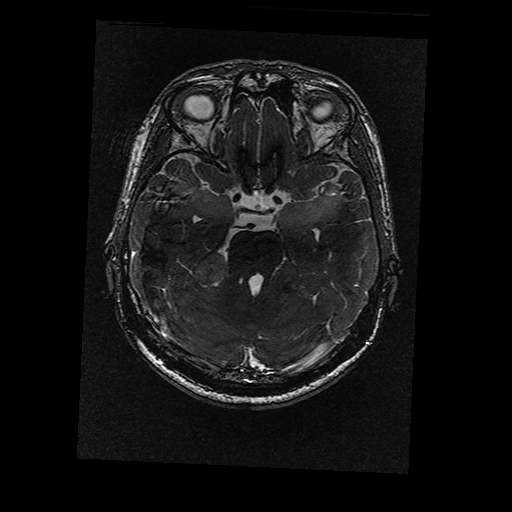
Routine MRI of the internal auditory meatuses and cerebellopontine angles, axial plane, 1.5 T, man. The patient's left is on the viewer's right.
High-resolution T2-weighted (FIESTA), slice 120 of 144 (counted upward, 0.4 mm apart).
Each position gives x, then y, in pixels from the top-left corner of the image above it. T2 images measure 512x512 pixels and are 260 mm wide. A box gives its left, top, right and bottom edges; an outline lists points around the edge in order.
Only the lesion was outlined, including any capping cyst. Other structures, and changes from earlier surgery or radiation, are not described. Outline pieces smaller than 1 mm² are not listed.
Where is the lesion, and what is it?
Acoustic neuroma (vestibular schwannoma) on the right, outline (220 253), (210 253), (208 255), (205 255), (200 260), (200 262), (198 262), (195 269), (195 280), (199 286), (215 286), (221 283), (221 281), (223 280), (226 272), (226 261), (224 256). It measures 20 x 16 mm on this slice (longest diameter and the width at right angles to it). Its signal is lower than that of CSF on this sequence.
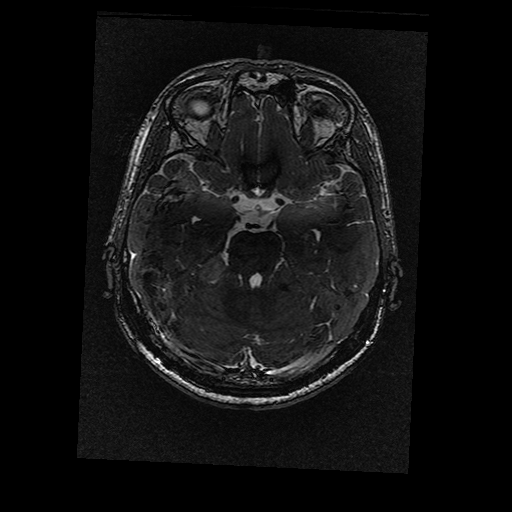
Slice 123 of 144, 1.2 mm higher.
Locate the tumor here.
Schwannoma, outline (221 256), (214 257), (212 260), (207 262), (201 268), (201 272), (203 273), (205 278), (214 279), (216 277), (221 276), (222 272), (226 268), (226 264). It measures 14 x 10 mm on this slice (longest diameter and the width at right angles to it). It is darker than the cerebrospinal fluid.
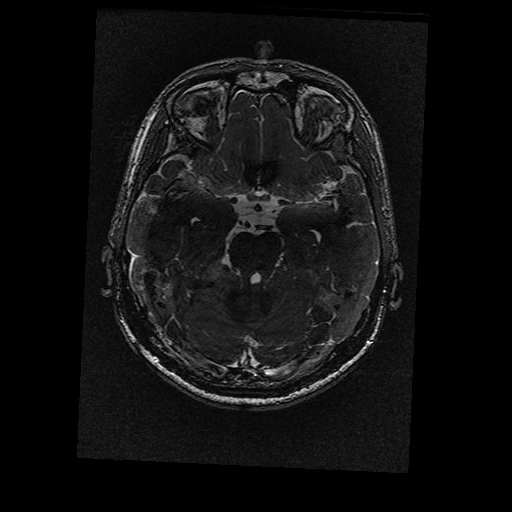
Slice 126 of 144, 1.2 mm higher.
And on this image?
Schwannoma, outline (221 261), (213 261), (211 264), (209 264), (205 268), (204 274), (202 277), (204 279), (207 279), (211 283), (213 283), (215 280), (217 280), (223 272), (223 263). It measures 13 x 9.2 mm on this slice (longest diameter and the width at right angles to it).
These levels pass through the upper part of the tumor, which is 24 mm tall in all.